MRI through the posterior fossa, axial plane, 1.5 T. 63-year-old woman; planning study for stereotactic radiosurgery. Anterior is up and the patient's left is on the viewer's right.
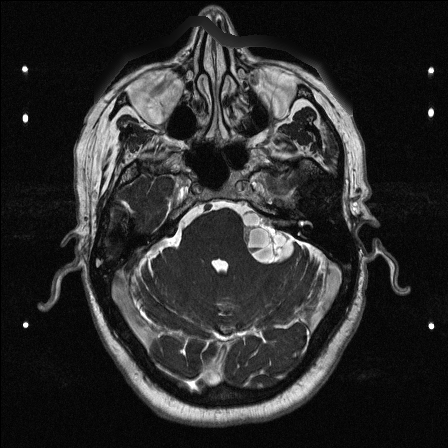
High-resolution T2-weighted (CISS), slice 45 of 80 (counted upward, 1.5 mm apart).
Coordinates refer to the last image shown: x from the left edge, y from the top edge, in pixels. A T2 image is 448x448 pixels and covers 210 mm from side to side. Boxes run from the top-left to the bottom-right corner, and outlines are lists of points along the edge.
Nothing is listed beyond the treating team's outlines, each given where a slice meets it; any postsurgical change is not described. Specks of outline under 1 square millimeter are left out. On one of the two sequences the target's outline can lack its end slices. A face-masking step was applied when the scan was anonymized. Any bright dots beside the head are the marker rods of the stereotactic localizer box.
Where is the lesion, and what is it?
Vestibular schwannoma on the left, outline [291, 255], [279, 263], [266, 265], [254, 259], [247, 250], [243, 238], [244, 214], [253, 210], [271, 220], [289, 224], [287, 227], [276, 227], [274, 229], [275, 231], [285, 234], [294, 245]. It measures 29 x 23 mm on this slice (longest diameter and the width at right angles to it).
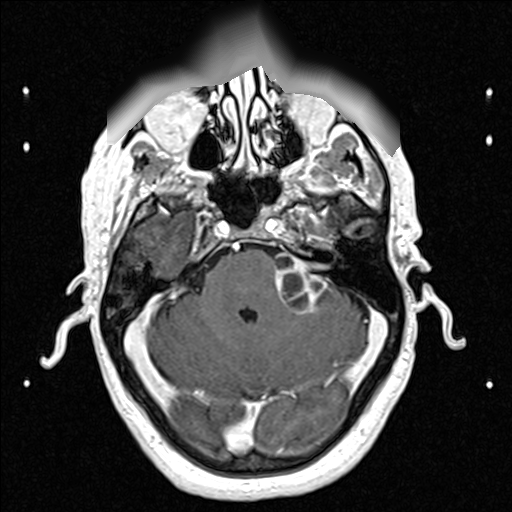
The matching contrast-enhanced T1-weighted slice (44 of 120).
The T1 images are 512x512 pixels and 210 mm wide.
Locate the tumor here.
The tumor on this image: outline [330, 303], [316, 313], [301, 315], [287, 308], [279, 298], [275, 284], [275, 256], [286, 251], [305, 262], [329, 266], [325, 269], [314, 268], [308, 271], [309, 274], [321, 277], [330, 286], [333, 291]. It measures 30 x 24 mm on this slice (longest diameter and the width at right angles to it). A large part of the lesion stays dark after contrast.
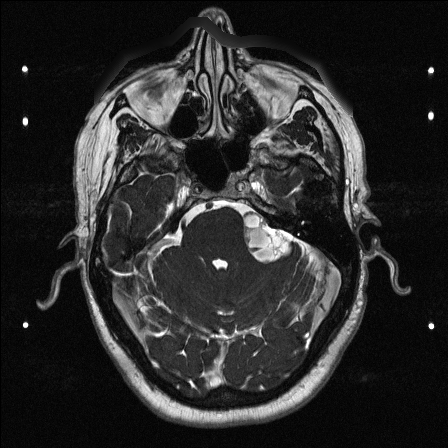
Next slice up, high-resolution T2-weighted (CISS) (46 of 80).
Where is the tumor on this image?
The tumor on this image: outline [290, 252], [266, 265], [255, 259], [247, 250], [244, 239], [245, 213], [249, 211], [256, 212], [263, 216], [269, 227], [278, 230], [291, 242], [292, 246]. It measures 28 x 18 mm on this slice (longest diameter and the width at right angles to it).
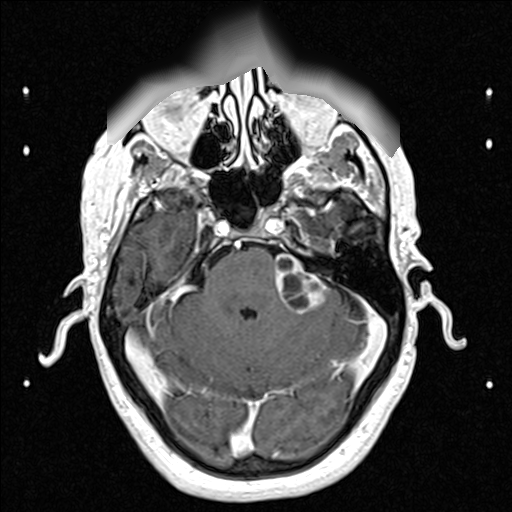
The matching contrast-enhanced T1-weighted slice (45 of 120).
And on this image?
The tumor on this image: outline [329, 300], [301, 315], [289, 309], [280, 298], [275, 285], [277, 256], [282, 253], [291, 255], [300, 262], [305, 272], [315, 275], [330, 289], [331, 294]. It measures 28 x 18 mm on this slice (longest diameter and the width at right angles to it).
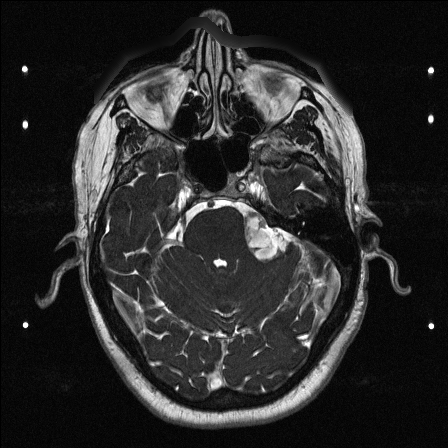
Next slice up, high-resolution T2-weighted (CISS) (47 of 80).
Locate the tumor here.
The tumor on this image: outline [266, 263], [258, 261], [247, 246], [243, 224], [244, 217], [248, 211], [255, 211], [260, 214], [269, 226], [277, 229], [287, 242], [283, 253]. It measures 25 x 18 mm on this slice (longest diameter and the width at right angles to it).
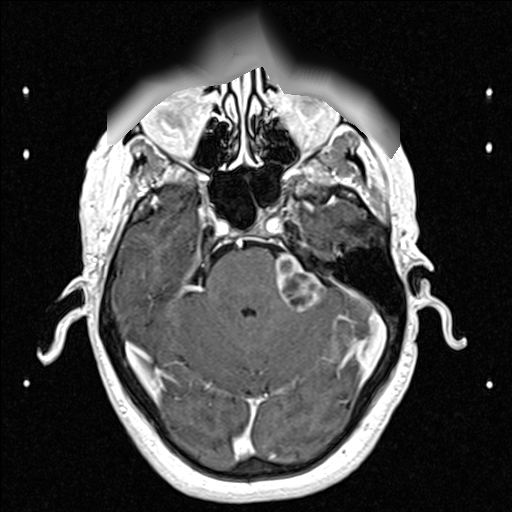
The matching contrast-enhanced T1-weighted slice (46 of 120).
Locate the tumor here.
The tumor on this image: outline [301, 313], [291, 310], [279, 293], [275, 269], [276, 260], [281, 253], [287, 253], [294, 256], [304, 270], [313, 274], [326, 289], [321, 302]. It measures 26 x 17 mm on this slice (longest diameter and the width at right angles to it). Much of its interior does not enhance and looks cystic.
These levels pass through the upper part of a left vestibular schwannoma that spans 28 mm from bottom to top.